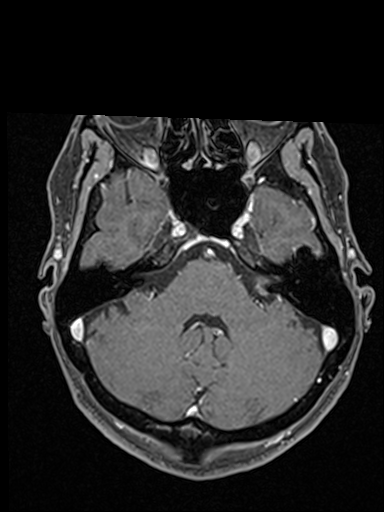
Routine clinical MRI of the inner ear region (axial, 1.5 T), female patient; right side of the patient on the left.
Post-gadolinium T1-weighted, slice 23 of 36 (counted upward, 0.9 mm apart).
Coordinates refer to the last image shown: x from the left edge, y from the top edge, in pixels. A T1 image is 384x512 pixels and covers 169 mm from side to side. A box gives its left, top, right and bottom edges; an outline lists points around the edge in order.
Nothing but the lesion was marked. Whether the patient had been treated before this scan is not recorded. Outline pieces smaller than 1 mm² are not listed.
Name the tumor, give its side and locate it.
Left vestibular schwannoma: box (x1=255 y1=275 x2=271 y2=296). It measures 10 x 8.4 mm on this slice (longest diameter and the width at right angles to it).
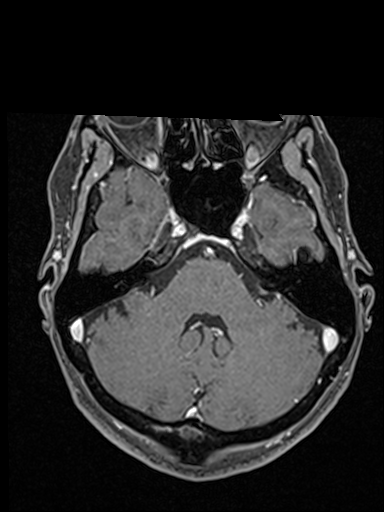
Slice 24 of 36.
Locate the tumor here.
Schwannoma, box (x1=259 y1=288 x2=268 y2=295). It measures 4.7 x 2.7 mm on this slice (longest diameter and the width at right angles to it). The tumor's outline ends on this slice.
These levels pass through the upper part of the tumor, which is 8.2 mm tall in all.